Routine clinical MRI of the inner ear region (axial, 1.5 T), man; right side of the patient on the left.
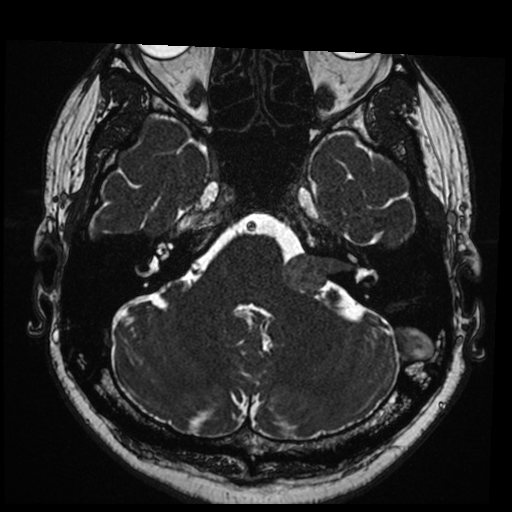
High-resolution T2-weighted (FIESTA), slice 61 of 116 (counted upward, 0.5 mm apart).
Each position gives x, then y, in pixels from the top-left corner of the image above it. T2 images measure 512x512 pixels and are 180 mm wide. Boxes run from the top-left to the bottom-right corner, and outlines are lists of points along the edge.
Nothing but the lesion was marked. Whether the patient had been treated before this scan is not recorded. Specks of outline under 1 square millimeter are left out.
On the patient's left side there is a vestibular schwannoma: outline (283,278), (286,285), (294,292), (304,295), (315,295), (325,286), (329,274), (336,271), (354,270), (354,267), (349,264), (340,263), (336,259), (301,254), (286,263), (283,270). It measures 25 x 15 mm on this slice (longest diameter and the width at right angles to it). It is darker than the cerebrospinal fluid.
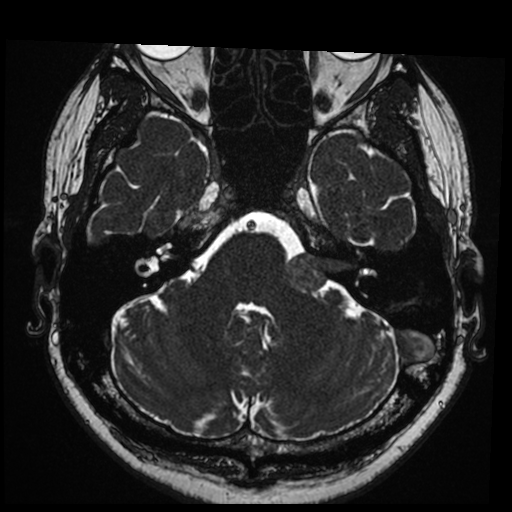
1 mm higher: slice 63/116.
The tumor on this image: outline (285,277), (287,285), (294,292), (311,292), (325,283), (326,273), (328,271), (355,270), (355,267), (347,263), (328,261), (310,256), (309,254), (296,254), (286,264). It measures 25 x 14 mm on this slice (longest diameter and the width at right angles to it).
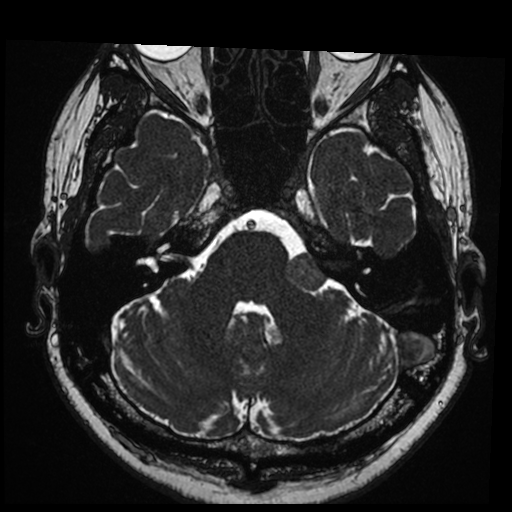
1 mm higher: slice 65/116.
The tumor on this image: 2 parts, outline (286,263), (285,269), (287,277), (300,288), (315,291), (322,287), (322,285), (326,282), (326,277), (320,273), (316,267), (316,264), (314,263), (314,260), (310,257), (310,253), (300,253); box (x1=328 y1=261 x2=352 y2=268). It is darker than the cerebrospinal fluid.
These levels pass through the upper part of the tumor, which is 16 mm tall in all.